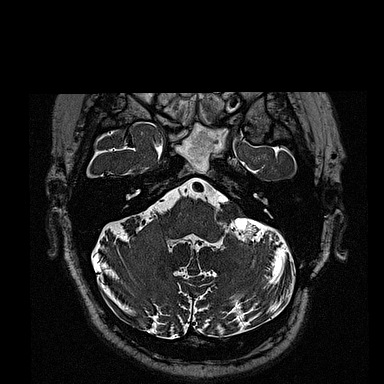
Routine clinical MRI of the inner ear region (axial, 3 T), man; right side of the patient on the left.
High-resolution T2-weighted (SPACE), slice 24 of 60 (counted upward, 0.5 mm apart).
FINDINGS:
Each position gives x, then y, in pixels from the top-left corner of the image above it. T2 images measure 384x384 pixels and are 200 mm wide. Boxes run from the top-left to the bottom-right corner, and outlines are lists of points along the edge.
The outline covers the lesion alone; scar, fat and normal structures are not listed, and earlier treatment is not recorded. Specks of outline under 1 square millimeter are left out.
Acoustic neuroma (vestibular schwannoma) on the left, outline (x=244, y=214), (x=240, y=207), (x=233, y=202), (x=226, y=205), (x=221, y=204), (x=221, y=207), (x=224, y=208), (x=224, y=211), (x=220, y=211), (x=218, y=213), (x=217, y=220), (x=222, y=223), (x=229, y=223), (x=231, y=219), (x=239, y=219), (x=241, y=217), (x=244, y=217). Longest in-plane diameter 14 mm, perpendicular width 10 mm. Its signal is lower than that of CSF on this sequence.
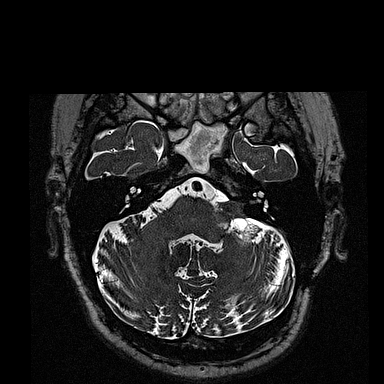
1 mm higher: slice 26/60.
Schwannoma, outline (x=243, y=203), (x=240, y=203), (x=238, y=201), (x=229, y=201), (x=226, y=203), (x=219, y=204), (x=217, y=213), (x=215, y=214), (x=216, y=222), (x=218, y=222), (x=219, y=224), (x=226, y=224), (x=229, y=221), (x=229, y=219), (x=244, y=217), (x=245, y=213), (x=243, y=212). Longest in-plane diameter 17 mm, perpendicular width 13 mm. It is darker than the cerebrospinal fluid.
Summary:
These levels pass through the lower part of the tumor, which is 21 mm tall in all.